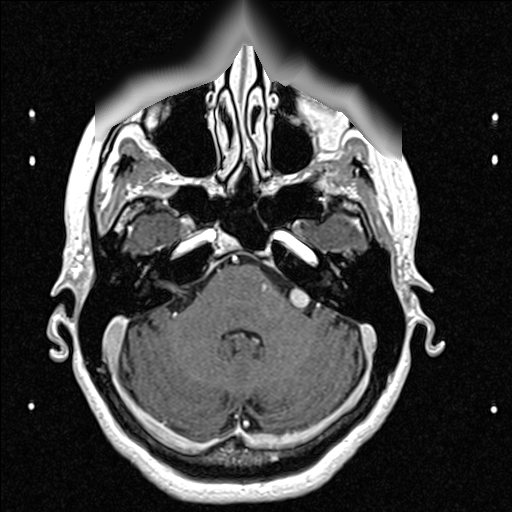
63-year-old female patient. Axial 1.5 T MRI through the skull base and posterior fossa, done to plan Gamma Knife treatment; right side of the patient on the left.
T1-weighted with contrast, slice 41 of 160 (counted upward, 1 mm apart).
Findings:
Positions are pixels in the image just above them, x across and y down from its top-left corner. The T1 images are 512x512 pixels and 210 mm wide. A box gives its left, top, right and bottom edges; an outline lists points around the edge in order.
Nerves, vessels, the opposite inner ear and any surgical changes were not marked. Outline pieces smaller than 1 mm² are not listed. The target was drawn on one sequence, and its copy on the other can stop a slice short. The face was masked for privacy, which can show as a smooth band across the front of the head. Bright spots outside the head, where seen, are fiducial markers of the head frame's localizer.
Vestibular schwannoma (acoustic neuroma) on the left, box x1=290, y1=288, x2=310, y2=308. Longest in-plane diameter 8.7 mm, perpendicular width 7.6 mm. The lesion enhances fairly homogeneously.
The left cochlea: 2 parts, box x1=325, y1=271, x2=332, y2=279; box x1=321, y1=272, x2=324, y2=277.
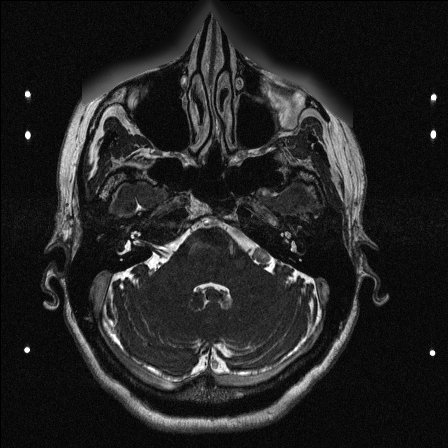
High-resolution T2-weighted (CISS) image at about the same level (slice 31 of 80).
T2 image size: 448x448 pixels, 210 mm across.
Tumor: box x1=254, y1=247, x2=271, y2=264. Longest in-plane diameter 8.6 mm, perpendicular width 6.9 mm. Its signal is lower than that of CSF on this sequence.
The left cochlea: 2 parts, box x1=285, y1=232, x2=291, y2=239; box x1=281, y1=233, x2=284, y2=237.
Impression:
This level passes through the lower part of a left vestibular schwannoma (acoustic neuroma) that spans 10 mm from bottom to top.
At their closest over all slices, the outlines of the tumor and the cochlea are 2.9 mm apart.